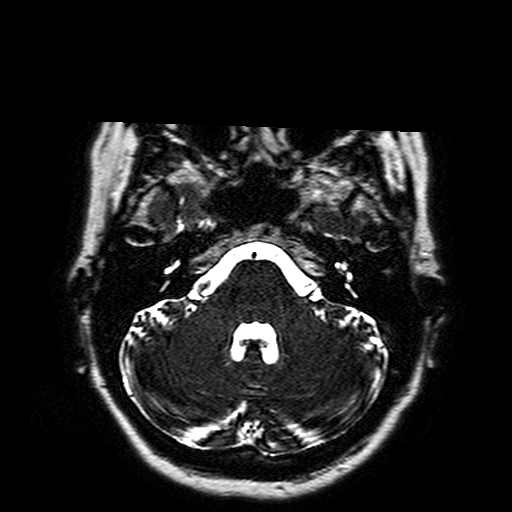
Axial 1.5 T MRI through the temporal bones and posterior fossa of a woman; standard radiological display.
Slice 26 of 72, T2-weighted 3D DRIVE (0.6 mm spacing, numbered from below).
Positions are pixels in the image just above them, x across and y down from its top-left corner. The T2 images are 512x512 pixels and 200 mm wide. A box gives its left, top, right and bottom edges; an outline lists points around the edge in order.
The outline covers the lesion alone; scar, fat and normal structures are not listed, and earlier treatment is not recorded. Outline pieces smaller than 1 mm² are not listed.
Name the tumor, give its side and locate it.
There is a right-sided vestibular schwannoma, box {"x1": 198, "y1": 279, "x2": 211, "y2": 291}. Longest in-plane diameter 6 mm, perpendicular width 3.5 mm. The tumor's outline begins on this slice and continues upward.
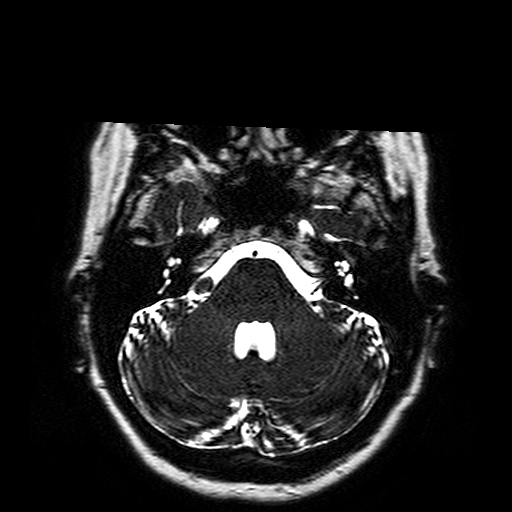
Slice 28 of 72.
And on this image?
The tumor on this image: outline (211 276), (208 276), (205 279), (200 279), (196 283), (196 285), (195 285), (195 293), (196 294), (204 294), (206 292), (211 292), (212 291), (213 280), (212 280). Longest in-plane diameter 9.1 mm, perpendicular width 6.7 mm. Its signal is lower than that of CSF on this sequence.
These levels pass through the lower part of the tumor, which is 11 mm tall in all.